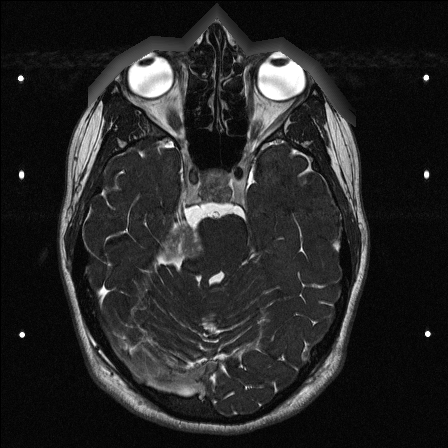
Axial MRI of the head at 1.5 T in a 35-year-old female patient, acquired for Gamma Knife radiosurgery planning. The patient's right is on the left of the image.
Thin-slice T2-weighted CISS, slice 34 of 80 (counted upward, 1.5 mm apart).
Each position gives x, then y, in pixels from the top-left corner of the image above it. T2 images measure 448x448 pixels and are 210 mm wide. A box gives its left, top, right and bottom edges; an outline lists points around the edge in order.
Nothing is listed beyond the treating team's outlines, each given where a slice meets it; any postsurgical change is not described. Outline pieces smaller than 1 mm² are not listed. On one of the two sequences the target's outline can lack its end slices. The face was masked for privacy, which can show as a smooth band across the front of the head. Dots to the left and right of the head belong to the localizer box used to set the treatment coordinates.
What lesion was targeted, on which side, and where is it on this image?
Vestibular schwannoma on the right, box [161, 225, 202, 259]. It measures 20 x 16 mm on this slice (longest diameter and the width at right angles to it). Its signal is lower than that of CSF on this sequence.
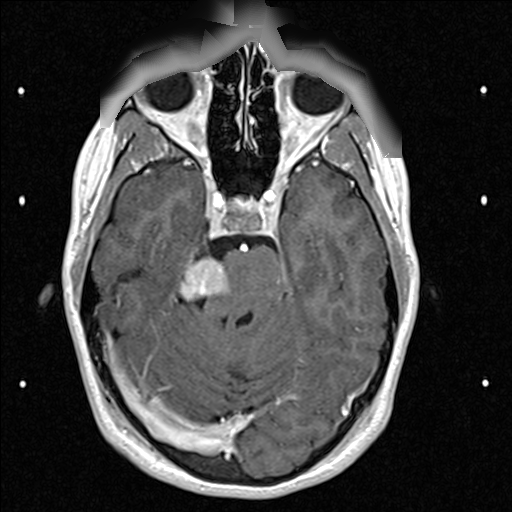
The matching post-gadolinium T1-weighted slice (47 of 120).
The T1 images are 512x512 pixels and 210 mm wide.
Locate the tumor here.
The tumor on this image: box [180, 258, 229, 300]. It measures 21 x 17 mm on this slice (longest diameter and the width at right angles to it). It enhances strongly and fairly evenly.
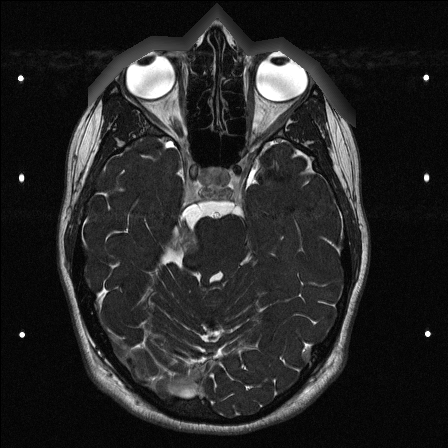
Thin-slice T2-weighted CISS, one slice higher (35/80).
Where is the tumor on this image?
The tumor on this image: box [168, 228, 196, 254]. It measures 13 x 12 mm on this slice (longest diameter and the width at right angles to it). It is darker than the cerebrospinal fluid.
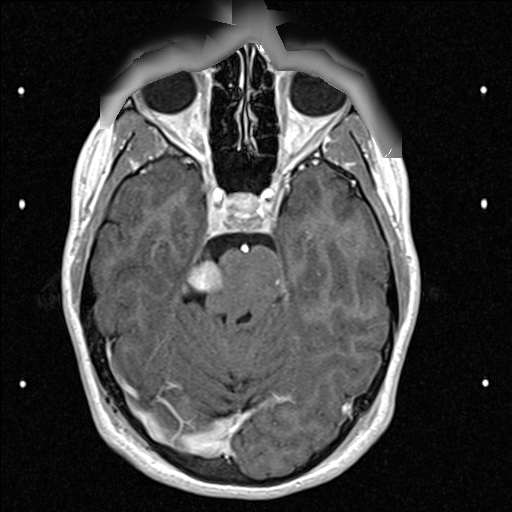
The matching post-gadolinium T1-weighted slice (48 of 120).
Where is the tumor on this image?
The tumor on this image: box [188, 261, 222, 292]. It measures 14 x 13 mm on this slice (longest diameter and the width at right angles to it).
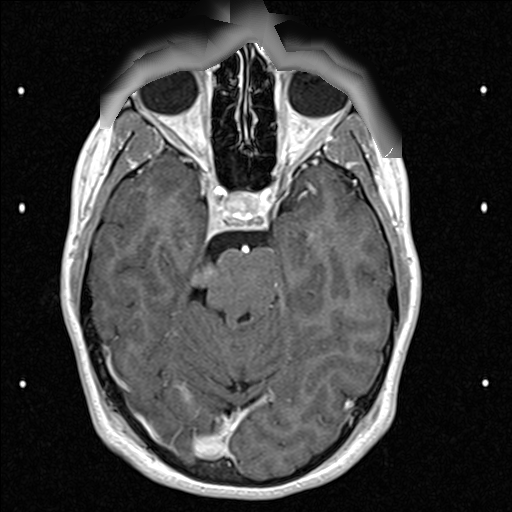
Post-gadolinium T1-weighted, one slice higher (49/120).
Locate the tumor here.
The tumor on this image: box [192, 266, 218, 287]. It measures 12 x 7.2 mm on this slice (longest diameter and the width at right angles to it). This slice clips the upper edge of the tumor.
These levels pass through the upper part of a right vestibular schwannoma that spans 21 mm from bottom to top.